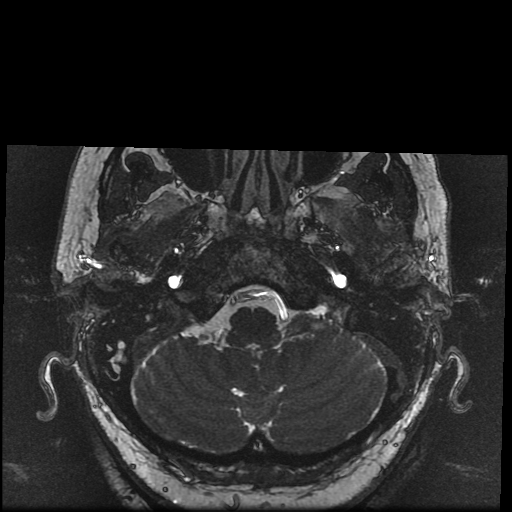
Routine MRI of the internal auditory meatuses and cerebellopontine angles, axial plane, 1.5 T, female patient. The patient's left is on the viewer's right.
Slice 8 of 64, high-resolution T2-weighted (FIESTA) (0.5 mm spacing, numbered from below).
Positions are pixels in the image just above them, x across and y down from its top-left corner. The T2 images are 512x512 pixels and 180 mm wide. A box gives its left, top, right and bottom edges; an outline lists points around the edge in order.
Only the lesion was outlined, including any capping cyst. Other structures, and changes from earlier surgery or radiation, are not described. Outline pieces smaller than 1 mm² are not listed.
Vestibular schwannoma on the left, box (x1=311 y1=320 x2=329 y2=331). Longest in-plane diameter 6.6 mm, perpendicular width 4.3 mm. The tumor's outline begins on this slice and continues upward.
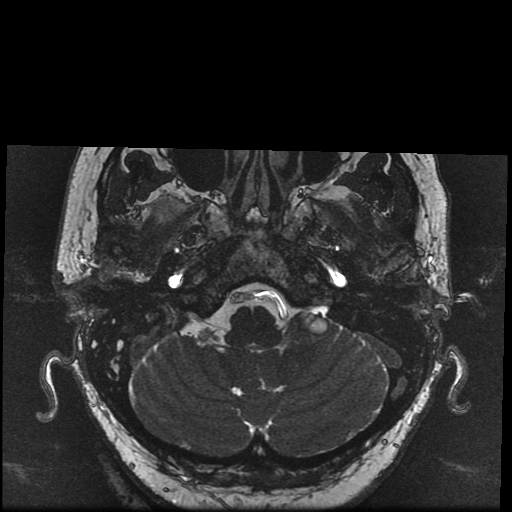
Slice 10 of 64.
Schwannoma, outline (299,312), (298,320), (299,320), (300,331), (304,331), (309,334), (324,335), (326,332), (331,330), (331,322), (328,320), (328,318), (325,318), (323,315), (318,316), (315,313). Longest in-plane diameter 13 mm, perpendicular width 8.8 mm. Its signal is lower than that of CSF on this sequence.
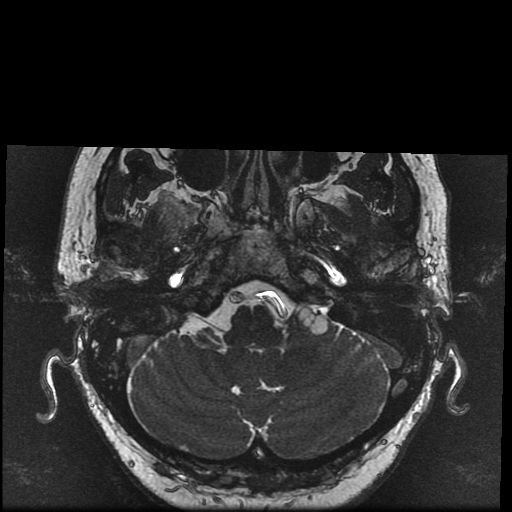
Slice 12 of 64.
Schwannoma, outline (296,315), (295,324), (297,325), (298,331), (302,334), (323,335), (325,332), (327,332), (329,328), (329,322), (322,315), (322,313), (316,313), (308,306), (304,306). Longest in-plane diameter 12 mm, perpendicular width 10 mm. It is darker than the cerebrospinal fluid.
These levels pass through the lower part of the tumor, which is 23 mm tall in all.